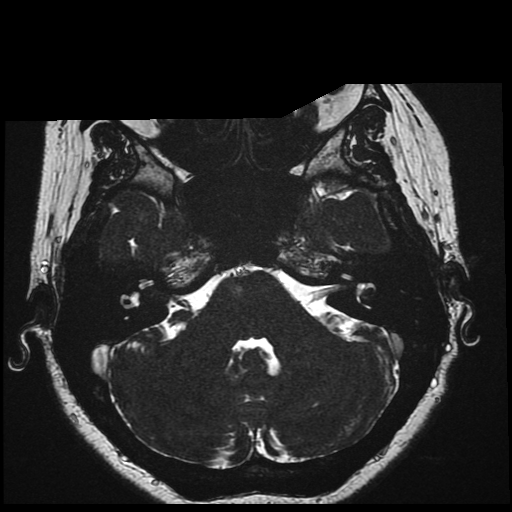
Routine clinical MRI of the inner ear region (axial, 1.5 T), female patient; right side of the patient on the left.
Slice 32 of 64, FIESTA (0.5 mm spacing, numbered from below).
FINDINGS:
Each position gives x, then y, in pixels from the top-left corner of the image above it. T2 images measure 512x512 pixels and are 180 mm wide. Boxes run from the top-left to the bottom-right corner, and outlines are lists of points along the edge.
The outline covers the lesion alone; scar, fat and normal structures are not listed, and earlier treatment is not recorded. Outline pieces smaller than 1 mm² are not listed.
On the patient's right side there is a vestibular schwannoma (acoustic neuroma): box left=149, top=291, right=169, bottom=304. On this slice it is 7.5 mm along its longest axis and 3.7 mm across. This is the lowest slice with a tumor outline.
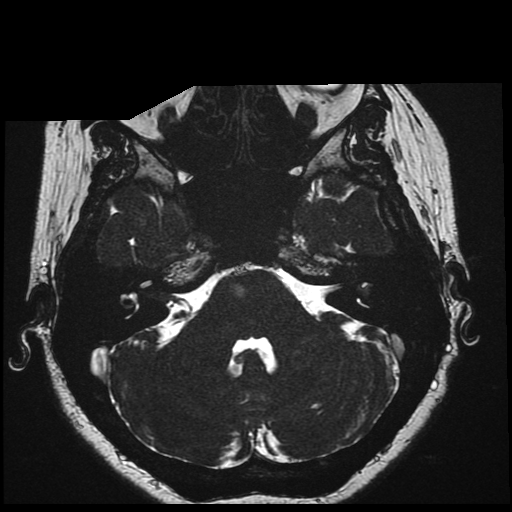
Slice 34 of 64.
Tumor: box left=151, top=292, right=172, bottom=304. On this slice it is 7.4 mm along its longest axis and 4.2 mm across.
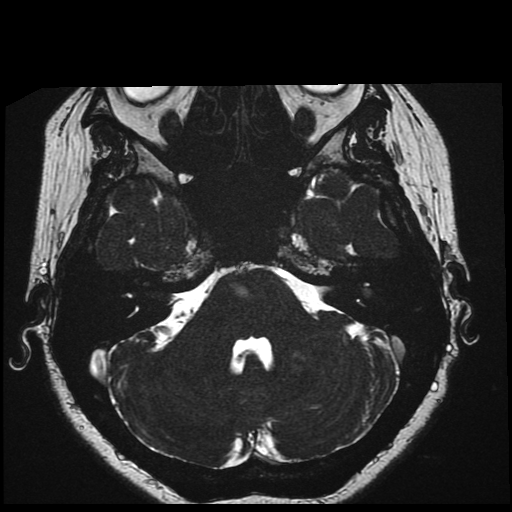
Slice 36 of 64.
Tumor: box left=147, top=292, right=171, bottom=303. On this slice it is 8.8 mm along its longest axis and 3.8 mm across.
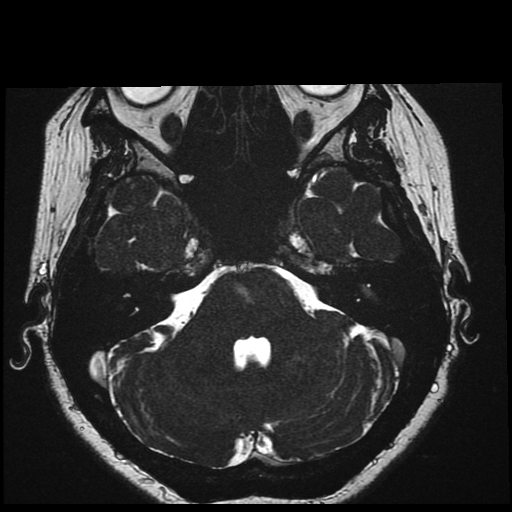
Slice 38 of 64.
Tumor: box left=155, top=294, right=161, bottom=303. On this slice it is 3.7 mm along its longest axis and 2.3 mm across. This is the highest slice with a tumor outline.
IMPRESSION:
Largest axial size 8.8 x 3.8 mm, craniocaudal extent 3.5 mm, volume 0.07 cm³ (from the T2 outlines on all slices).